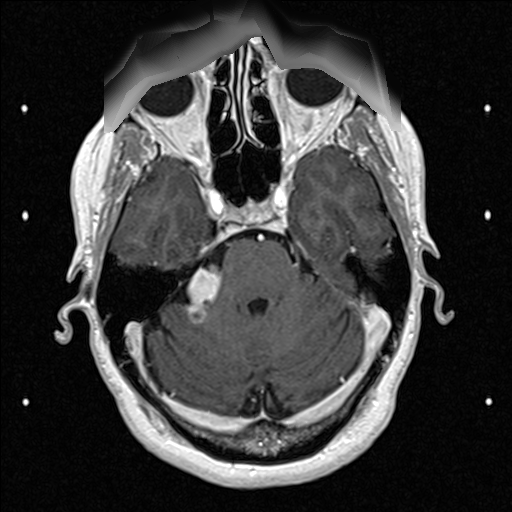
68-year-old female patient. Axial 1.5 T MRI through the skull base and posterior fossa, done to plan Gamma Knife treatment; right side of the patient on the left.
Slice 43 of 120, contrast-enhanced T1-weighted 3D gradient-echo (1.5 mm spacing, numbered from below).
Findings:
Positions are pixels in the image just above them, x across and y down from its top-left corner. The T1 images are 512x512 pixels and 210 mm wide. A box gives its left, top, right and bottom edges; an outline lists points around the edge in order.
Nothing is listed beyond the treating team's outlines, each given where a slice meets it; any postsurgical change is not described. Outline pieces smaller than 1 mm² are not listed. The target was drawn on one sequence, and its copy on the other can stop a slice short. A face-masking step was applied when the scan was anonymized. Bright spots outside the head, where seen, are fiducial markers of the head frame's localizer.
Right vestibular schwannoma (acoustic neuroma): box left=186, top=266, right=222, bottom=324. On this slice it is 25 mm along its longest axis and 12 mm across. The enhancement is patchy, and part of the lesion stays darker.
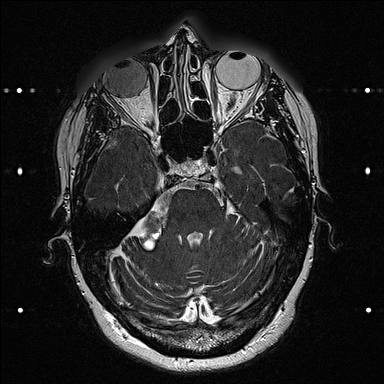
Nearly the same level, T2-weighted 3D turbo spin-echo, slice 24/40.
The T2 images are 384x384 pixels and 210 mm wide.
The tumor on this image: box left=144, top=210, right=165, bottom=243. On this slice it is 19 mm along its longest axis and 11 mm across.
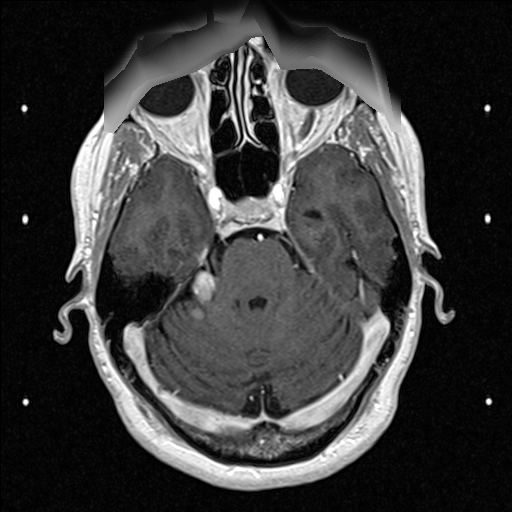
Contrast-enhanced T1-weighted 3D gradient-echo, one slice higher (44/120).
The tumor on this image: 2 parts, box left=193, top=271, right=213, bottom=304; box left=193, top=310, right=202, bottom=318. The lesion enhances.
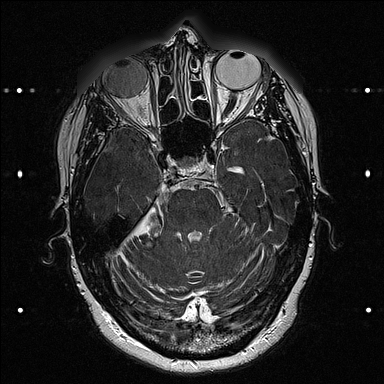
Nearly the same level, T2-weighted 3D turbo spin-echo, slice 25/40.
The tumor on this image: box left=149, top=214, right=160, bottom=232. On this slice it is 10 mm along its longest axis and 6.2 mm across. It is darker than the cerebrospinal fluid.
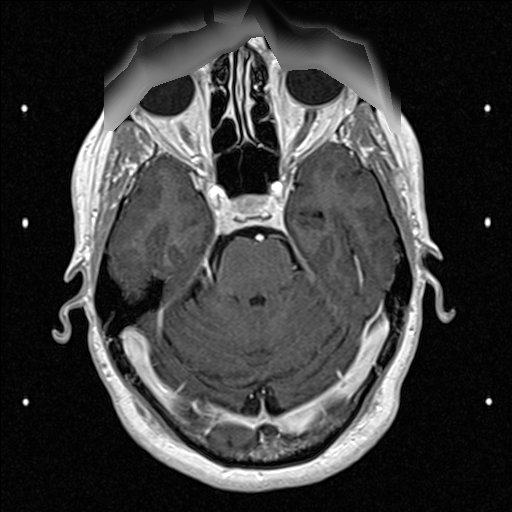
Contrast-enhanced T1-weighted 3D gradient-echo, one slice higher (45/120).
The tumor on this image: box left=202, top=278, right=209, bottom=290. On this slice it is 5.5 mm along its longest axis and 3.5 mm across. This slice clips the upper edge of the tumor.
IMPRESSION:
These levels pass through the upper part of the tumor, which is 20 mm tall in all.